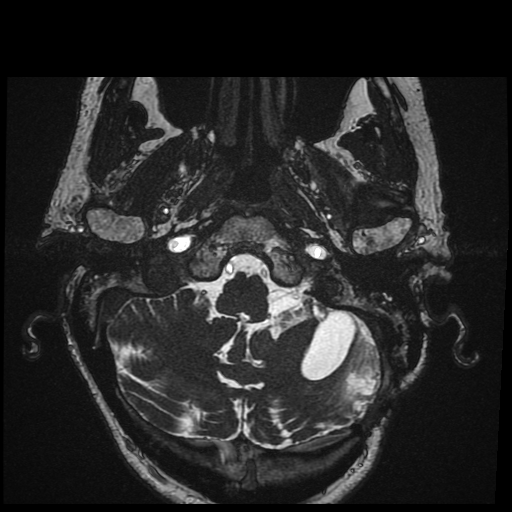
Routine clinical MRI of the inner ear region (axial, 1.5 T), woman; right side of the patient on the left.
High-resolution T2-weighted (FIESTA), slice 20 of 72 (counted upward, 0.5 mm apart).
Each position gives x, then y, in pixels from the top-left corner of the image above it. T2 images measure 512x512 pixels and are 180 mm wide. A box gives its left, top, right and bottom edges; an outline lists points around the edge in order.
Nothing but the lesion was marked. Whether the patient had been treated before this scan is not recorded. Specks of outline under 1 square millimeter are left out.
On the patient's left side there is an acoustic neuroma (vestibular schwannoma): outline [348,313], [332,311], [315,328], [309,348], [300,364], [300,370], [306,378], [322,380], [346,359], [356,333], [356,323]. It measures 27 x 15 mm on this slice (longest diameter and the width at right angles to it).
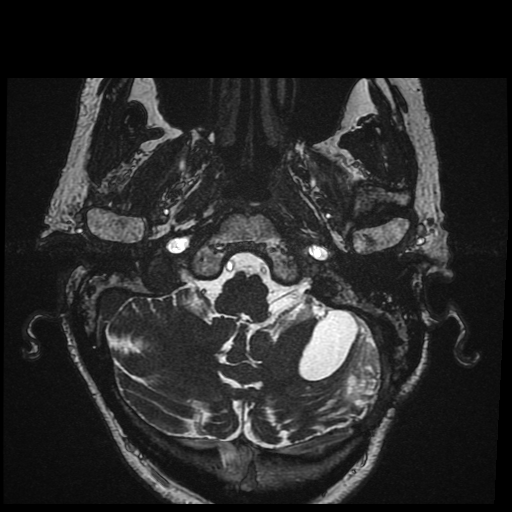
Slice 22 of 72, 1 mm higher.
The tumor on this image: outline [348,311], [328,309], [316,322], [313,338], [304,347], [299,361], [300,374], [304,379], [322,380], [343,365], [359,332], [359,322]. It measures 28 x 16 mm on this slice (longest diameter and the width at right angles to it).
These levels pass through the lower part of the tumor, which is 30 mm tall in all.